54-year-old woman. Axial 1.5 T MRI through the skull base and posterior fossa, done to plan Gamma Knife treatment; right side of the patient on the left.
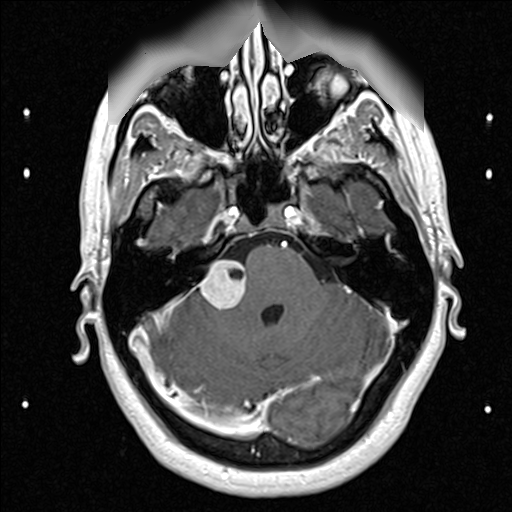
Contrast-enhanced T1-weighted, slice 41 of 120 (counted upward, 1.5 mm apart).
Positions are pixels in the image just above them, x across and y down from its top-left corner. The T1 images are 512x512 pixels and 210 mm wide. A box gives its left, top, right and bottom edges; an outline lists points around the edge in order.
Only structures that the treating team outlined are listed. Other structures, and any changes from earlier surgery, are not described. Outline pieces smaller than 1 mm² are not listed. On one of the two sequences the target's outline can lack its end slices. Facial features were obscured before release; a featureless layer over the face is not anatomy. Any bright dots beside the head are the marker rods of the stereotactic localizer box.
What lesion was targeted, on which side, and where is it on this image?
Vestibular schwannoma (acoustic neuroma) on the right, outline [245,269], [247,277], [245,293], [234,307], [219,310], [202,294], [200,288], [202,281], [216,262], [222,260], [235,261]. Longest in-plane diameter 21 mm, perpendicular width 18 mm. It is bright after contrast.
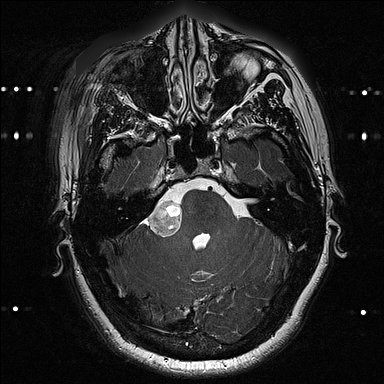
Thin-slice T2-weighted TSE image at about the same level (slice 22 of 40).
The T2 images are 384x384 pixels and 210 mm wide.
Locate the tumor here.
Schwannoma, outline [180,205], [182,214], [180,224], [177,231], [173,234], [167,236], [161,236], [150,227], [148,220], [149,216], [158,202], [164,200], [176,202]. Longest in-plane diameter 20 mm, perpendicular width 17 mm.
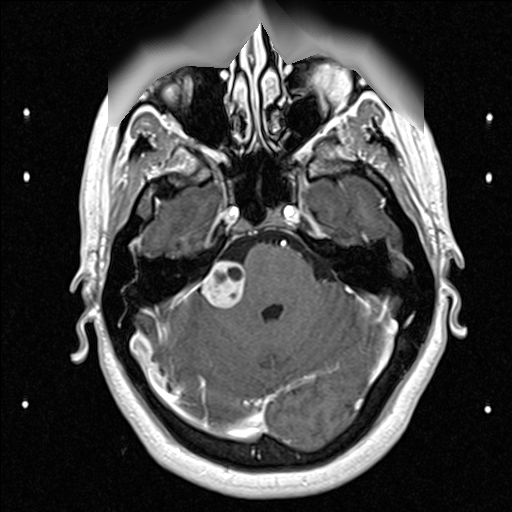
Contrast-enhanced T1-weighted, one slice higher (42/120).
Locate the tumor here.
Schwannoma, outline [204,296], [202,283], [216,262], [221,261], [236,263], [245,271], [242,297], [231,307], [214,306]. Longest in-plane diameter 20 mm, perpendicular width 17 mm. Enhancement is heterogeneous, with some poorly enhancing parts.
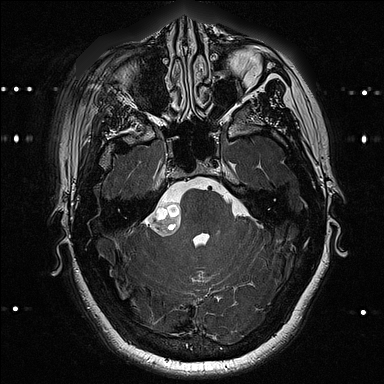
Thin-slice T2-weighted TSE image at about the same level (slice 23 of 40).
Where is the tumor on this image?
Schwannoma, outline [179,206], [181,208], [181,215], [176,231], [168,235], [161,235], [155,232], [151,227], [149,218], [158,203], [162,201], [171,202]. Longest in-plane diameter 20 mm, perpendicular width 17 mm.
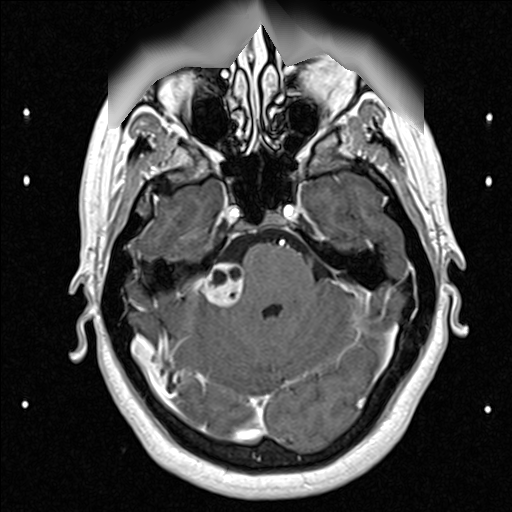
Contrast-enhanced T1-weighted, one slice higher (43/120).
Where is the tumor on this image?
Schwannoma, outline [211,302], [206,296], [202,283], [214,266], [219,263], [235,264], [242,268], [245,280], [238,301], [228,307]. Longest in-plane diameter 19 mm, perpendicular width 17 mm. Enhancement is heterogeneous, with some poorly enhancing parts.
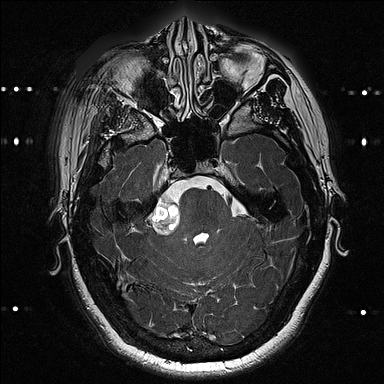
Thin-slice T2-weighted TSE image at about the same level (slice 24 of 40).
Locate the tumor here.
Schwannoma, outline [177,206], [179,208], [180,215], [176,229], [167,234], [161,233], [156,230], [150,219], [151,214], [158,205], [162,203], [169,204]. Longest in-plane diameter 18 mm, perpendicular width 16 mm.
These levels pass through the upper part of a right vestibular schwannoma (acoustic neuroma) that spans 21 mm from bottom to top.